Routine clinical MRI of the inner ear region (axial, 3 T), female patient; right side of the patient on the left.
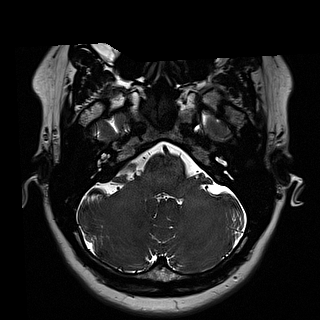
Slice 9 of 28, high-resolution T2-weighted (SPACE) (1 mm spacing, numbered from below).
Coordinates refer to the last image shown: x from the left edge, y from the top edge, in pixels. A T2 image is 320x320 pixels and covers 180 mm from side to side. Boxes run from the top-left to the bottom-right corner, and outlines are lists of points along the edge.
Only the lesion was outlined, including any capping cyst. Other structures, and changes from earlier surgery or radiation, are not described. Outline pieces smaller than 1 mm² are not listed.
There is a right-sided vestibular schwannoma (acoustic neuroma), outline (x=135, y=163), (x=130, y=163), (x=128, y=165), (x=127, y=169), (x=122, y=171), (x=121, y=176), (x=127, y=176), (x=128, y=177), (x=128, y=173), (x=129, y=172), (x=134, y=173), (x=134, y=170), (x=136, y=168). Longest in-plane diameter 11 mm, perpendicular width 5.6 mm. It is darker than the cerebrospinal fluid. The tumor's outline begins on this slice and continues upward.
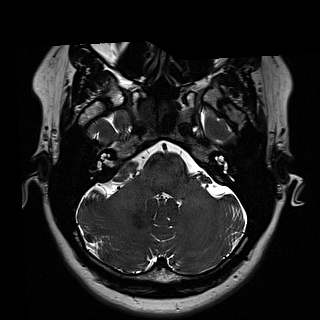
Slice 10 of 28.
The tumor on this image: outline (x=136, y=161), (x=132, y=162), (x=131, y=160), (x=129, y=160), (x=125, y=164), (x=123, y=162), (x=113, y=161), (x=113, y=165), (x=118, y=166), (x=119, y=164), (x=122, y=165), (x=119, y=168), (x=117, y=175), (x=119, y=175), (x=122, y=179), (x=126, y=179), (x=130, y=173), (x=133, y=173), (x=137, y=169), (x=138, y=163). Longest in-plane diameter 14 mm, perpendicular width 12 mm. It is darker than the cerebrospinal fluid.
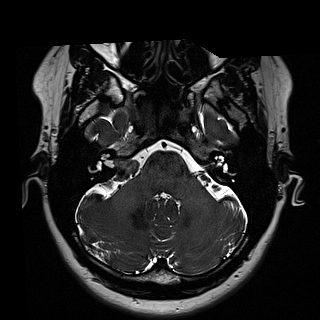
Slice 11 of 28.
The tumor on this image: outline (x=113, y=161), (x=113, y=163), (x=116, y=165), (x=115, y=168), (x=118, y=170), (x=115, y=174), (x=115, y=179), (x=117, y=181), (x=127, y=180), (x=131, y=176), (x=131, y=174), (x=135, y=173), (x=139, y=168), (x=139, y=162), (x=137, y=160), (x=115, y=159). Longest in-plane diameter 16 mm, perpendicular width 13 mm. Compared with the bright fluid it appears gray.
Right vestibular schwannoma (acoustic neuroma), 16 x 13 mm at its widest on T2, 12 mm craniocaudally; volume 1.2 cm³.